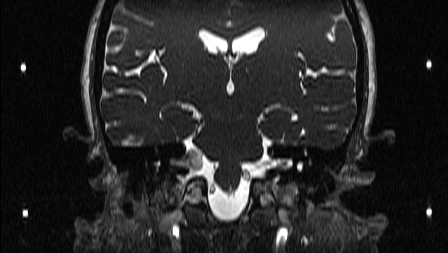
57-year-old female patient. Coronal views rebuilt from the axial 3D planning MRI (1.5 T), patient's right on the left.
Coronal view 1/3 (anterior first), CISS.
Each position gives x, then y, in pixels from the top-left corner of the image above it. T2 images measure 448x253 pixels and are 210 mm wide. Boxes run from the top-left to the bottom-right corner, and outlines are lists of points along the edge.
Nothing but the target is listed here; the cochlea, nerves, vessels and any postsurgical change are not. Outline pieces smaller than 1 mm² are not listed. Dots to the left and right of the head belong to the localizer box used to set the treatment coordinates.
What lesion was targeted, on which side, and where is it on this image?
Vestibular schwannoma on the right, box {"x1": 171, "y1": 148, "x2": 203, "y2": 170}. It measures 15 mm from side to side and 10 mm from top to bottom in this plane. Compared with the bright fluid it appears gray.
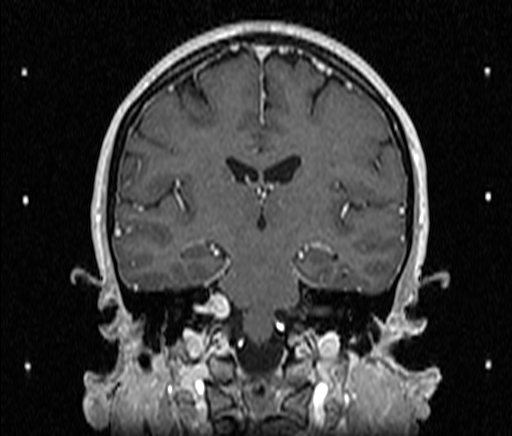
Contrast-enhanced T1-weighted 3D gradient-echo, same coronal plane.
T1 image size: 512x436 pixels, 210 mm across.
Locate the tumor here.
Tumor: box {"x1": 194, "y1": 292, "x2": 230, "y2": 317}. It measures 15 mm from side to side and 10 mm from top to bottom in this plane. The lesion enhances.
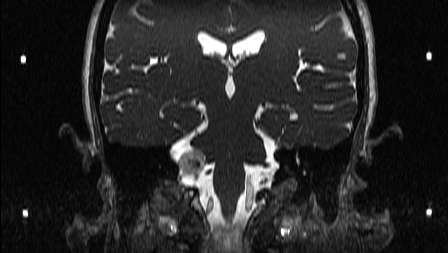
Coronal view 2/3 (anterior first), CISS.
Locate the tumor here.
Tumor: box {"x1": 179, "y1": 147, "x2": 206, "y2": 173}. It measures 13 mm from side to side and 12 mm from top to bottom in this plane.
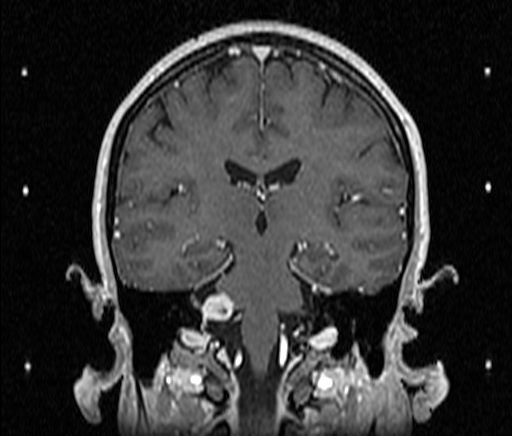
Contrast-enhanced T1-weighted 3D gradient-echo, same coronal plane.
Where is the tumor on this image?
Tumor: box {"x1": 203, "y1": 291, "x2": 234, "y2": 320}. It measures 13 mm from side to side and 12 mm from top to bottom in this plane.
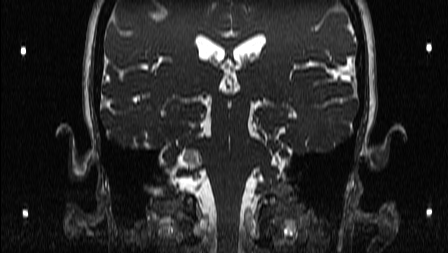
Coronal view 3/3 (anterior first), CISS.
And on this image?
Tumor: box {"x1": 182, "y1": 148, "x2": 202, "y2": 169}. It measures 9.4 mm from side to side and 9.8 mm from top to bottom in this plane. Compared with the bright fluid it appears gray.
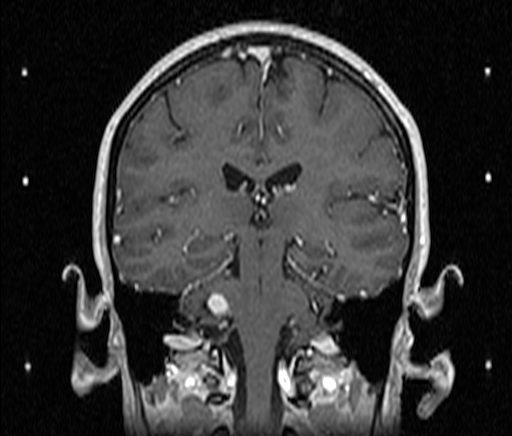
Contrast-enhanced T1-weighted 3D gradient-echo, same coronal plane.
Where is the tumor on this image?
Tumor: box {"x1": 207, "y1": 292, "x2": 229, "y2": 316}. It measures 9 mm from side to side and 9.8 mm from top to bottom in this plane. It enhances strongly and fairly evenly.
From the outlines on all axial T1 slices, the tumor spans 18 mm from side to side, 16 mm from front to back and 12 mm from bottom to top; its volume is 1.3 cm³.